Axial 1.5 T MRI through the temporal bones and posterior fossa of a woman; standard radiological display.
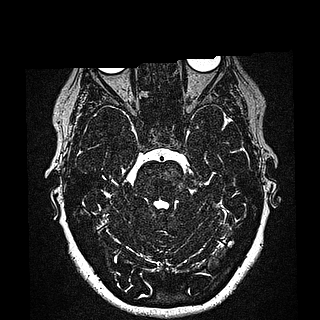
Heavily T2-weighted image, slice 43/64 from the bottom; slice spacing 0.7 mm.
Findings:
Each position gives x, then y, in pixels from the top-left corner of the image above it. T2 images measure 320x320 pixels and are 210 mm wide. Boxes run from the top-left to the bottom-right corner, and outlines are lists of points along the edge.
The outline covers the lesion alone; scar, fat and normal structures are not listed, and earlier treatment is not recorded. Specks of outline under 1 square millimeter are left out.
Left vestibular schwannoma: outline (188 172), (187 175), (185 176), (185 185), (190 189), (195 189), (198 186), (198 181), (199 180), (192 173). Longest in-plane diameter 12 mm, perpendicular width 9.6 mm. Its signal is lower than that of CSF on this sequence.
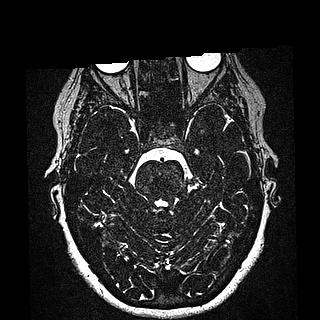
Slice 45 of 64.
Schwannoma, box {"x1": 186, "y1": 178, "x2": 197, "y2": 185}. Longest in-plane diameter 7.4 mm, perpendicular width 4.7 mm. This slice clips the upper edge of the tumor.
IMPRESSION:
These levels pass through the upper part of a left vestibular schwannoma that spans 18 mm from bottom to top.